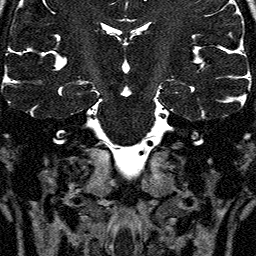
Coronal 1 T MRI through the temporal bones and posterior fossa of a woman; standard radiological display.
T2-weighted, slice 17 of 34 (counted from the front, 0.7 mm apart).
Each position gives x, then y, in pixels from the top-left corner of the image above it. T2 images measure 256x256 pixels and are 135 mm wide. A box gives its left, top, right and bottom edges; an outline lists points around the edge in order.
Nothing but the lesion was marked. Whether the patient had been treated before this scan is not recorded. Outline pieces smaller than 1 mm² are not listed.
On the patient's left side there is a vestibular schwannoma: box {"left": 175, "top": 129, "right": 193, "bottom": 137}. It measures 9.8 x 5.4 mm on this slice (longest diameter and the width at right angles to it).
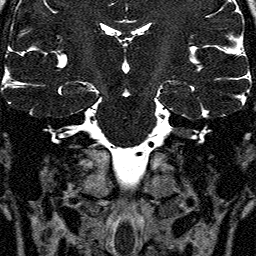
Slice 19 of 34, 1.4 mm further back.
Schwannoma, box {"left": 171, "top": 128, "right": 195, "bottom": 139}. It measures 13 x 5.7 mm on this slice (longest diameter and the width at right angles to it). It is darker than the cerebrospinal fluid.
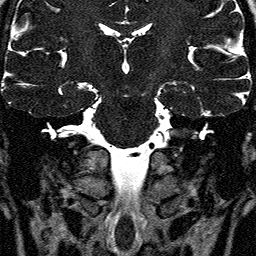
Slice 21 of 34, 1.4 mm further back.
Schwannoma, box {"left": 170, "top": 128, "right": 195, "bottom": 139}. It measures 14 x 6.4 mm on this slice (longest diameter and the width at right angles to it).
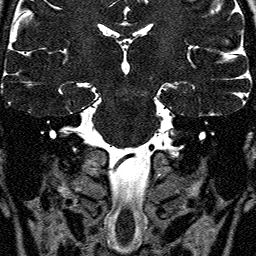
Slice 23 of 34, 1.4 mm further back.
Schwannoma, box {"left": 169, "top": 128, "right": 192, "bottom": 140}. It measures 12 x 6.4 mm on this slice (longest diameter and the width at right angles to it). Compared with the bright fluid it appears gray.
Largest coronal size 14 x 6.4 mm, anteroposterior extent 9.8 mm, volume 0.36 cm³ (from the outlines on all slices).